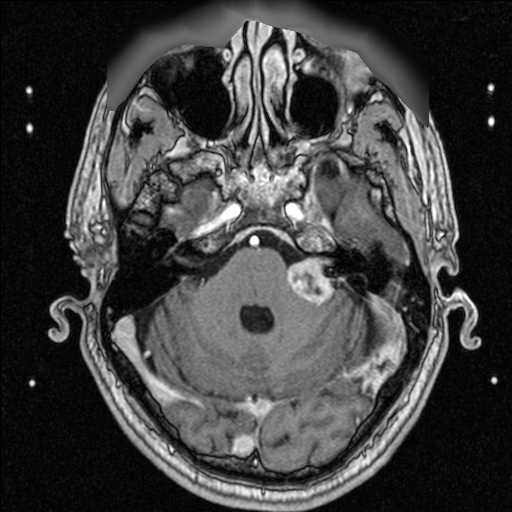
Axial MRI of the head at 1.5 T in a 60-year-old man, acquired for Gamma Knife radiosurgery planning. The patient's right is on the left of the image.
Contrast-enhanced T1-weighted MPRAGE, slice 33 of 120 (counted upward, 1.5 mm apart).
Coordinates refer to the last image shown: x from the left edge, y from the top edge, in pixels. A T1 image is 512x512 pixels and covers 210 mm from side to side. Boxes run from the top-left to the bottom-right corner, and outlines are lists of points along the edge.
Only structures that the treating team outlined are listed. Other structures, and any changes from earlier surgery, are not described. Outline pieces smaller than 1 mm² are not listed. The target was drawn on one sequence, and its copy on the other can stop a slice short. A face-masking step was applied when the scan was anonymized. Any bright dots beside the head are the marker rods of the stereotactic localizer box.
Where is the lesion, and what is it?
There is a left-sided vestibular schwannoma, outline (x=330, y=297), (x=322, y=303), (x=316, y=304), (x=299, y=296), (x=287, y=280), (x=290, y=267), (x=308, y=259), (x=319, y=259), (x=322, y=274), (x=329, y=279), (x=332, y=290). It measures 21 x 17 mm on this slice (longest diameter and the width at right angles to it). The enhancement is patchy, and part of the lesion stays darker.
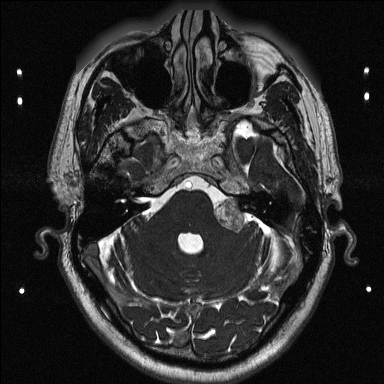
The matching heavily T2-weighted 3D CISS slice (24 of 80).
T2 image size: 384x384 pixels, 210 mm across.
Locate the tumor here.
Schwannoma, outline (x=244, y=227), (x=239, y=231), (x=235, y=232), (x=223, y=226), (x=219, y=223), (x=214, y=215), (x=213, y=208), (x=215, y=204), (x=225, y=199), (x=235, y=198), (x=240, y=210), (x=244, y=213), (x=246, y=221). It measures 20 x 16 mm on this slice (longest diameter and the width at right angles to it). Compared with the bright fluid it appears gray.
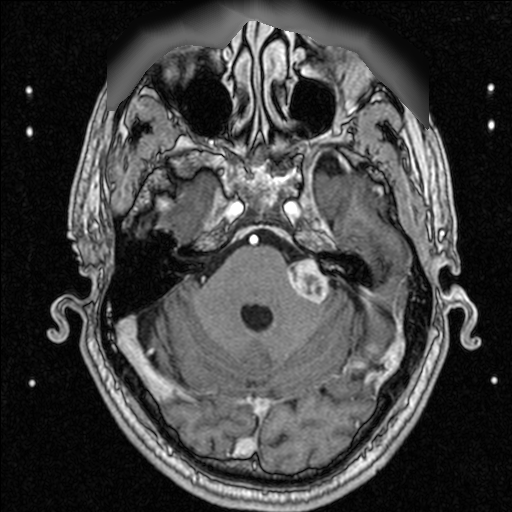
Slice 34 of 120, contrast-enhanced T1-weighted MPRAGE.
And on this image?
Schwannoma, outline (x=317, y=304), (x=304, y=298), (x=292, y=288), (x=287, y=274), (x=287, y=268), (x=289, y=265), (x=308, y=259), (x=313, y=260), (x=321, y=274), (x=327, y=278), (x=328, y=293), (x=321, y=303). It measures 20 x 14 mm on this slice (longest diameter and the width at right angles to it).
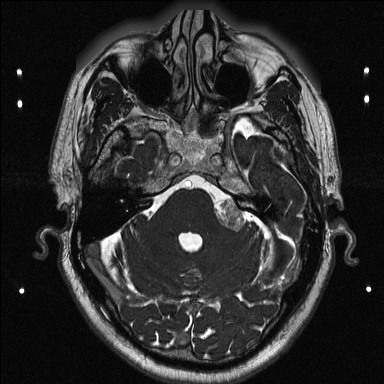
The matching heavily T2-weighted 3D CISS slice (25 of 80).
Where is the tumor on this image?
Schwannoma, outline (x=241, y=228), (x=238, y=231), (x=235, y=231), (x=221, y=224), (x=217, y=220), (x=214, y=210), (x=214, y=207), (x=215, y=204), (x=219, y=201), (x=228, y=199), (x=234, y=201), (x=243, y=214), (x=244, y=220). It measures 20 x 14 mm on this slice (longest diameter and the width at right angles to it).
These levels pass through the middle part of the tumor, which is 21 mm tall in all.